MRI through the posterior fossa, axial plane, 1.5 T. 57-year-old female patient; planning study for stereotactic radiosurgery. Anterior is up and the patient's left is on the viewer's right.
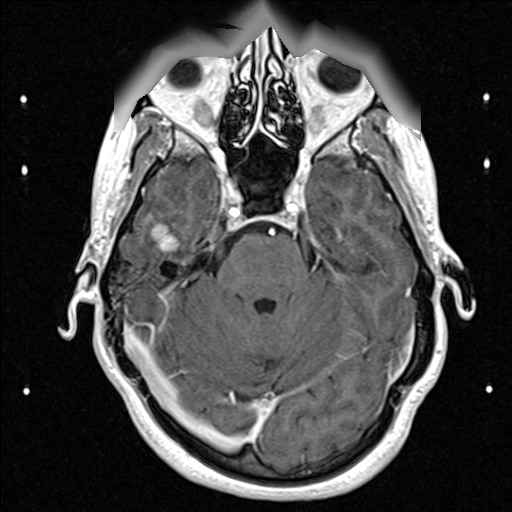
Contrast-enhanced T1-weighted image, slice 40/120 from the bottom; slice spacing 1.5 mm.
Findings:
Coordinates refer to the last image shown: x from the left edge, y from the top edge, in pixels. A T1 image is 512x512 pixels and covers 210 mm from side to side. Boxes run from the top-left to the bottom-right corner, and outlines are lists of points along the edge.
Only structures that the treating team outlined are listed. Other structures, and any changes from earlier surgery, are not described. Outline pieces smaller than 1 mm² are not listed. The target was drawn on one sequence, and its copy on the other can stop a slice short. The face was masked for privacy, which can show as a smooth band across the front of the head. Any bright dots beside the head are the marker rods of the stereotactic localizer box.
On the patient's right side there is a vestibular schwannoma (acoustic neuroma): box {"left": 152, "top": 224, "right": 177, "bottom": 252}. It measures 13 x 7.8 mm on this slice (longest diameter and the width at right angles to it). Enhancement is strong and mostly uniform.
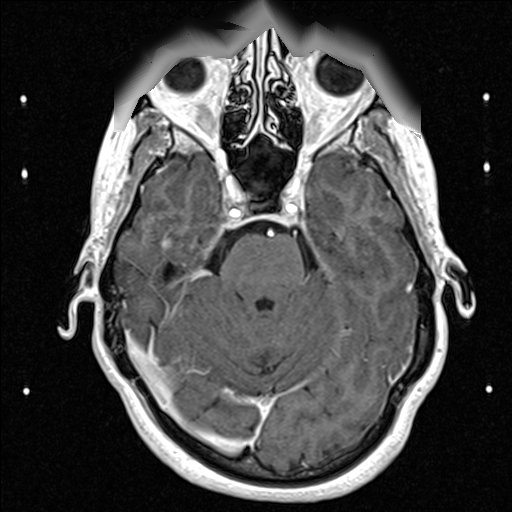
Next slice up, contrast-enhanced T1-weighted (41 of 120).
Tumor: box {"left": 162, "top": 240, "right": 170, "bottom": 248}. It measures 3.9 x 3.2 mm on this slice (longest diameter and the width at right angles to it). It is bright after contrast. This slice clips the upper edge of the tumor.
Summary:
These levels pass through the upper part of a right vestibular schwannoma (acoustic neuroma) that spans 14 mm from bottom to top.